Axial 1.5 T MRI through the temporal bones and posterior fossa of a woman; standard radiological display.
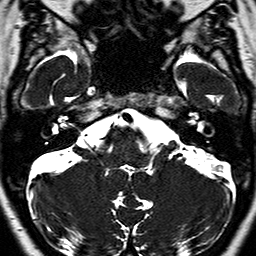
High-resolution T2-weighted (DRIVE) image, slice 20/50 from the bottom; slice spacing 0.7 mm.
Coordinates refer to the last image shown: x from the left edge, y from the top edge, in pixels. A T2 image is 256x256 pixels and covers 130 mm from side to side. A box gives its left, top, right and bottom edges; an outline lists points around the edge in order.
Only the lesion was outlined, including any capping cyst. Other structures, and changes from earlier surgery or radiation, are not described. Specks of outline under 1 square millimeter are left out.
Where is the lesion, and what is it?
Left vestibular schwannoma: box (x1=179 y1=119 x2=190 y2=129). Longest in-plane diameter 5.7 mm, perpendicular width 5.4 mm. This is the lowest slice with a tumor outline.
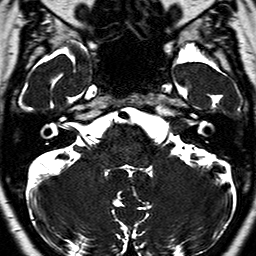
Slice 22 of 50, 1.4 mm higher.
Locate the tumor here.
Tumor: outline (190,124), (186,120), (184,120), (182,118), (178,118), (170,123), (171,133), (173,135), (177,135), (180,132), (182,132), (183,130), (187,129), (190,126). Longest in-plane diameter 11 mm, perpendicular width 7.5 mm. Its signal is lower than that of CSF on this sequence.
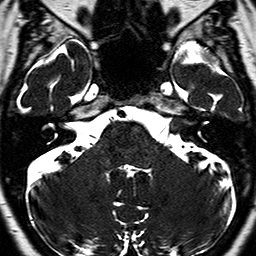
Slice 24 of 50, 1.4 mm higher.
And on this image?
Tumor: outline (189,124), (184,123), (182,119), (175,118), (175,119), (171,120), (169,129), (172,134), (176,134), (179,131), (181,131), (183,128), (187,127). Longest in-plane diameter 10 mm, perpendicular width 7.9 mm.
These levels pass through the lower part of a left vestibular schwannoma that spans 6.3 mm from bottom to top.